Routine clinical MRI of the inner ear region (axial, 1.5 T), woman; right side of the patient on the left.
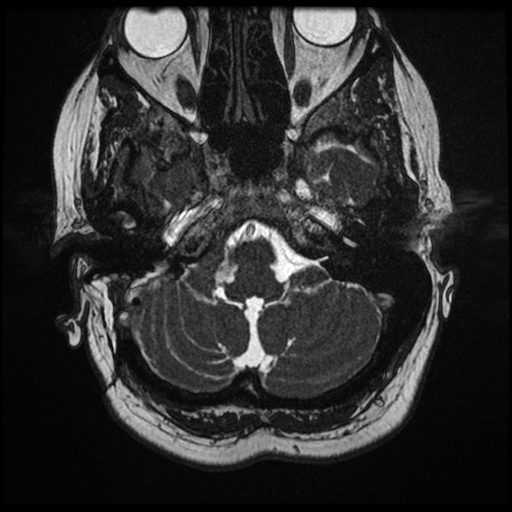
High-resolution T2-weighted (FIESTA) image, slice 48/116 from the bottom; slice spacing 0.5 mm.
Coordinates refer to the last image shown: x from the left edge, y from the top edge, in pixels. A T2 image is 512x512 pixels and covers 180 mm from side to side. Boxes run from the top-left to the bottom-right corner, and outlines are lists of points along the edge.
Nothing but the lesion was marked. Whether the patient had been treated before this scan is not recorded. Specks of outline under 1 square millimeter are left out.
Vestibular schwannoma on the right, outline [224,244], [217,244], [210,252], [207,252], [206,254], [204,254], [204,256], [201,258], [201,265], [206,268], [217,268], [223,262]. Longest in-plane diameter 11 mm, perpendicular width 6.7 mm. Its signal is lower than that of CSF on this sequence.
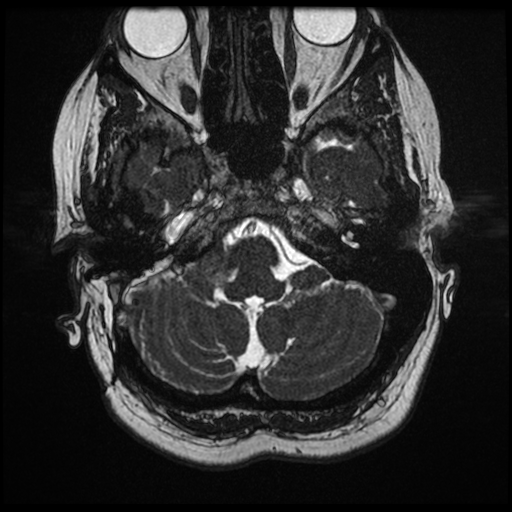
Slice 50 of 116.
Tumor: outline [221,242], [218,242], [216,245], [214,245], [214,247], [211,250], [209,250], [205,255], [203,255], [198,260], [197,267], [202,273], [212,274], [214,272], [219,271], [221,268], [223,268], [224,263], [225,263], [225,250]. Longest in-plane diameter 13 mm, perpendicular width 8.9 mm. It is darker than the cerebrospinal fluid.
These levels pass through the lower part of the tumor, which is 18 mm tall in all.